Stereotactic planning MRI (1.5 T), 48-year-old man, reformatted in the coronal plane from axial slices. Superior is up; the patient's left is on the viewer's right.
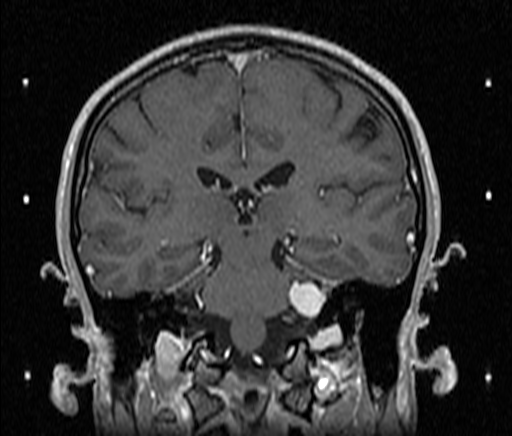
Contrast-enhanced T1-weighted, coronal plane.
Findings:
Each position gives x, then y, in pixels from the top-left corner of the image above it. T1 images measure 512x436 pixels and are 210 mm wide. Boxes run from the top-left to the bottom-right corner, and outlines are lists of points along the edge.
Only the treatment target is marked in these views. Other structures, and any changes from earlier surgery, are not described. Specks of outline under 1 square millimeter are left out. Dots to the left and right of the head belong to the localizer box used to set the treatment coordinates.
Left vestibular schwannoma: box (x1=289 y1=281 x2=323 y2=318). It measures 14 mm from side to side and 15 mm from top to bottom in this plane. It enhances strongly and fairly evenly.
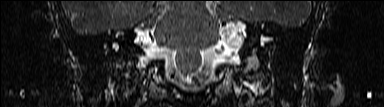
T2-weighted 3D turbo spin-echo, same coronal plane.
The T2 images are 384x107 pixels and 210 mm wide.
The tumor on this image: box (x1=219 y1=23 x2=245 y2=51). It measures 14 mm from side to side and 15 mm from top to bottom in this plane.
IMPRESSION:
Overall extent on T1: 19 mm transverse, 14 mm anteroposterior, 16 mm craniocaudal. Volume 1.3 cm³.